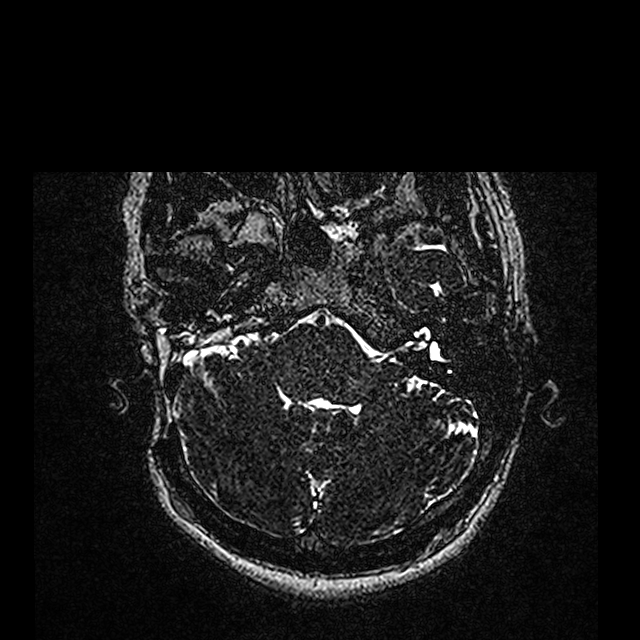
Routine clinical MRI of the inner ear region (axial, 1.5 T), woman; right side of the patient on the left.
Heavily T2-weighted, slice 35 of 72 (counted upward, 0.6 mm apart).
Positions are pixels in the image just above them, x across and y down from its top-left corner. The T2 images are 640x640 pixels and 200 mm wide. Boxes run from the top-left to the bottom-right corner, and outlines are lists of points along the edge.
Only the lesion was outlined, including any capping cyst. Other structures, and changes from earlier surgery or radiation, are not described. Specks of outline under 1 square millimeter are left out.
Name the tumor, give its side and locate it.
Right acoustic neuroma (vestibular schwannoma): box [261, 329, 273, 336]. It measures 4 x 2.2 mm on this slice (longest diameter and the width at right angles to it). This slice clips the lower edge of the tumor.
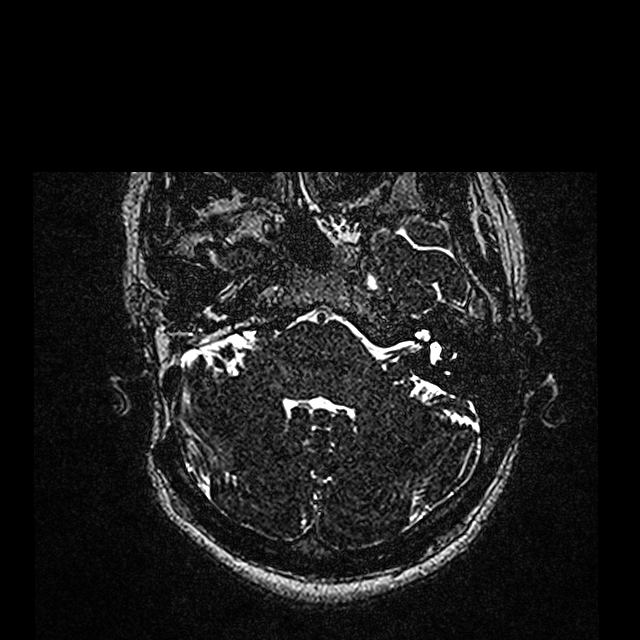
Slice 37 of 72, 1.2 mm higher.
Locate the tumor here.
The tumor on this image: box [257, 330, 274, 338]. It measures 5.4 x 2.9 mm on this slice (longest diameter and the width at right angles to it).
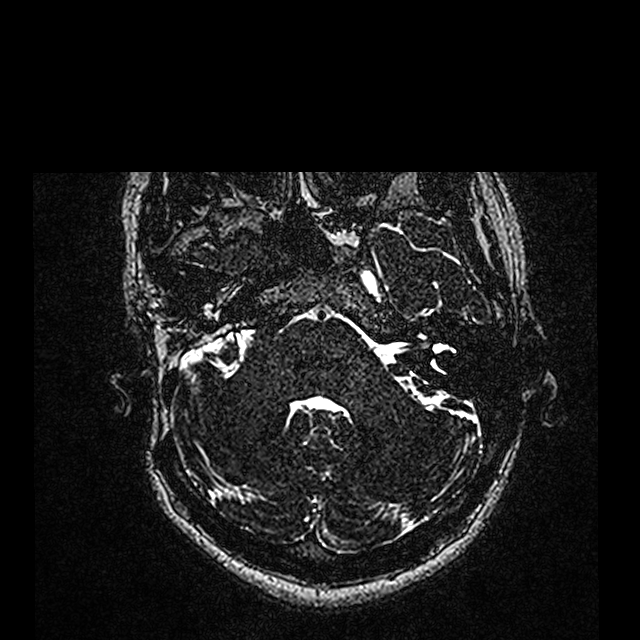
Slice 39 of 72, 1.2 mm higher.
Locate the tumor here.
The tumor on this image: box [255, 326, 279, 342]. It measures 8.1 x 4.5 mm on this slice (longest diameter and the width at right angles to it).
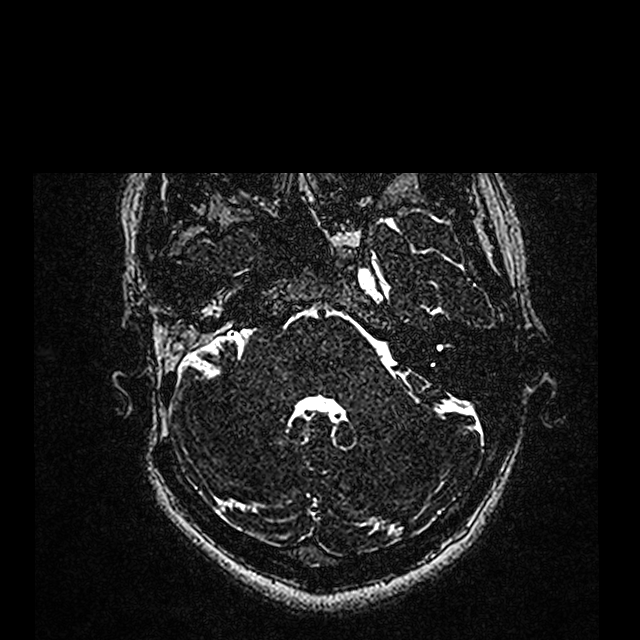
Slice 41 of 72, 1.2 mm higher.
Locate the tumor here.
The tumor on this image: box [255, 327, 282, 339]. It measures 8.4 x 3.8 mm on this slice (longest diameter and the width at right angles to it).
Right acoustic neuroma (vestibular schwannoma), 8.4 x 3.8 mm at its widest on T2, 9 mm craniocaudally; volume 0.14 cm³.